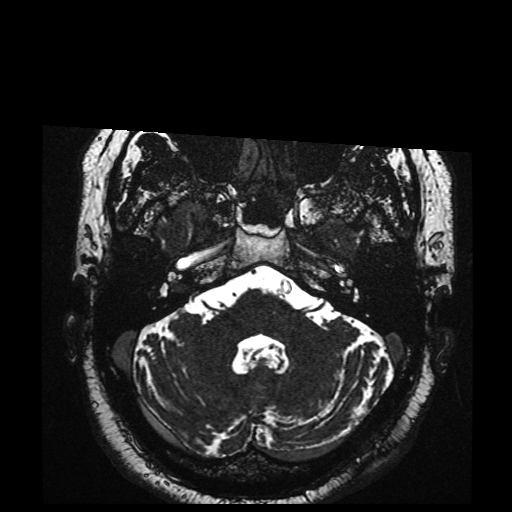
Routine clinical MRI of the inner ear region (axial, 1.5 T), man; right side of the patient on the left.
Heavily T2-weighted 3D FIESTA, slice 45 of 108 (counted upward, 0.4 mm apart).
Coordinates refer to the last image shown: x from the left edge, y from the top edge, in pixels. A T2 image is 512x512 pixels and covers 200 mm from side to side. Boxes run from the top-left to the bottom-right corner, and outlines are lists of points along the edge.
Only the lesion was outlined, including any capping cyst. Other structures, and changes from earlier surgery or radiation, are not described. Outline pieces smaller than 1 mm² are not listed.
There is a right-sided vestibular schwannoma, box [171, 283, 194, 294]. Longest in-plane diameter 9.9 mm, perpendicular width 4.5 mm.
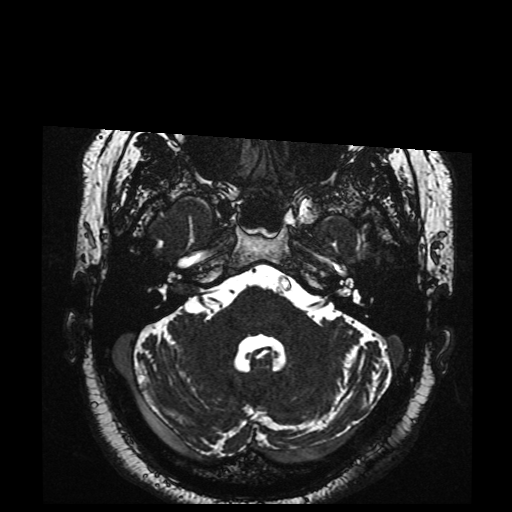
Slice 48 of 108.
Schwannoma, box [171, 282, 200, 295]. Longest in-plane diameter 12 mm, perpendicular width 4.8 mm. Its signal is lower than that of CSF on this sequence.
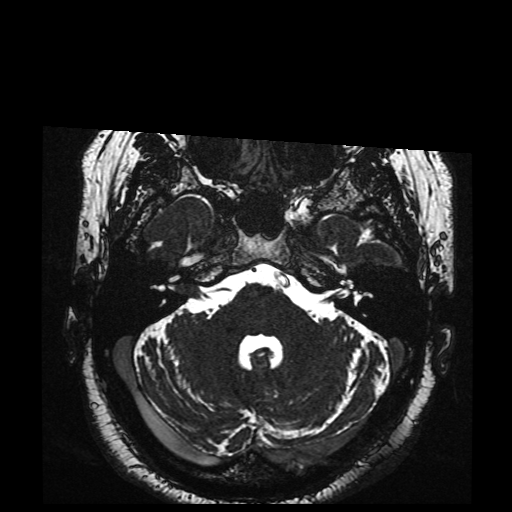
Slice 51 of 108.
Schwannoma, box [176, 284, 200, 298]. Longest in-plane diameter 10 mm, perpendicular width 6.3 mm. Compared with the bright fluid it appears gray.
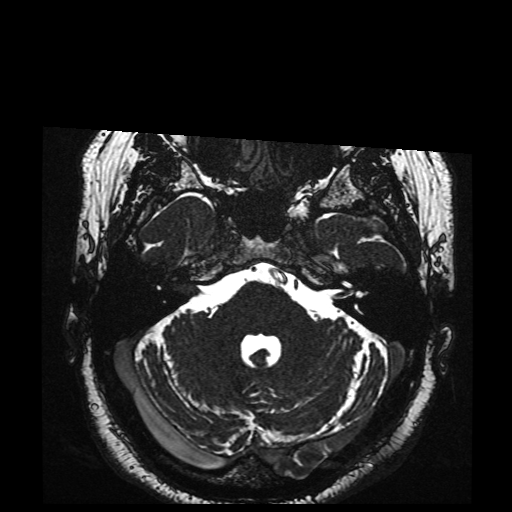
Slice 54 of 108.
Schwannoma, box [170, 283, 201, 296]. Longest in-plane diameter 12 mm, perpendicular width 4.7 mm. Compared with the bright fluid it appears gray.
Right vestibular schwannoma, 12 x 4.7 mm at its widest on T2, 5.2 mm craniocaudally; volume 0.16 cm³.